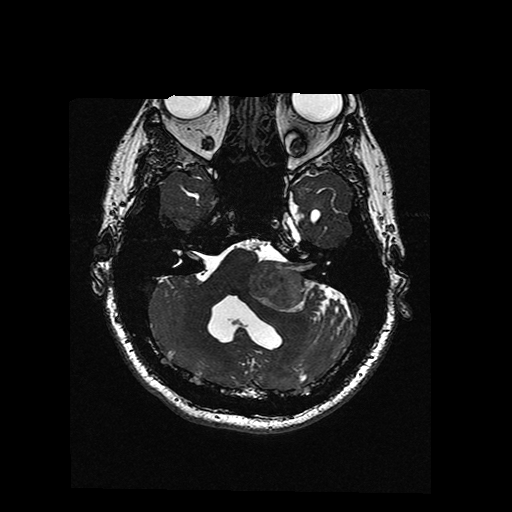
Axial MRI of the internal auditory canals at 1.5 T in a man, from routine clinical care. The patient's right is on the left of the image.
Heavily T2-weighted 3D FIESTA image, slice 64/144 from the bottom; slice spacing 0.4 mm.
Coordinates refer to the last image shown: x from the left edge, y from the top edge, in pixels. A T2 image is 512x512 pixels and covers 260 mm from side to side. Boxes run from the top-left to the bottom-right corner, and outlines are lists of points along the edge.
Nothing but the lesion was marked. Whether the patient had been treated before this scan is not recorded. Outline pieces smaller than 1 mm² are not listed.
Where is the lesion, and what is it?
On the patient's left side there is a vestibular schwannoma: outline (254,264), (248,277), (248,291), (258,302), (271,308), (289,310), (302,304), (305,294), (304,279), (292,271), (292,268), (311,265), (311,263), (298,264), (261,260). Longest in-plane diameter 35 mm, perpendicular width 29 mm. Compared with the bright fluid it appears gray.
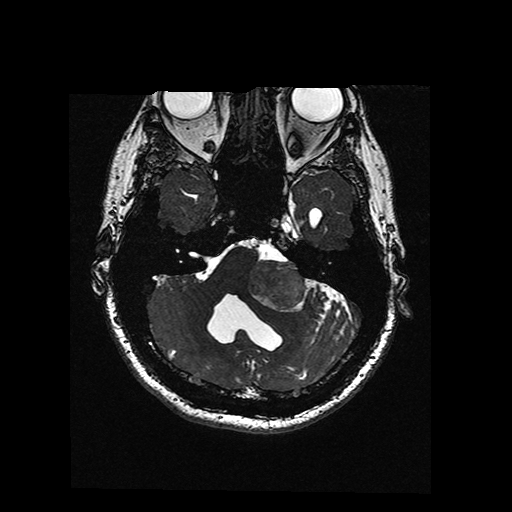
Slice 67 of 144.
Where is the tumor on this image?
The tumor on this image: outline (258,261), (250,271), (248,290), (252,294), (252,298), (264,306), (276,310), (290,310), (297,306), (306,289), (304,279), (297,266), (291,262), (273,259). Longest in-plane diameter 30 mm, perpendicular width 28 mm. Compared with the bright fluid it appears gray.
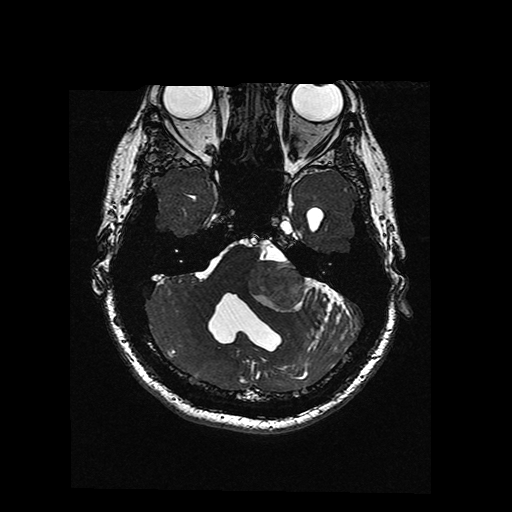
Slice 70 of 144.
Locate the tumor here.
The tumor on this image: outline (256,261), (248,280), (251,295), (274,311), (286,313), (293,311), (305,292), (305,279), (300,275), (298,268), (288,262). Longest in-plane diameter 32 mm, perpendicular width 27 mm. Compared with the bright fluid it appears gray.
Left vestibular schwannoma, 35 x 29 mm at its widest on T2, 32 mm craniocaudally; volume 12.5 cm³.